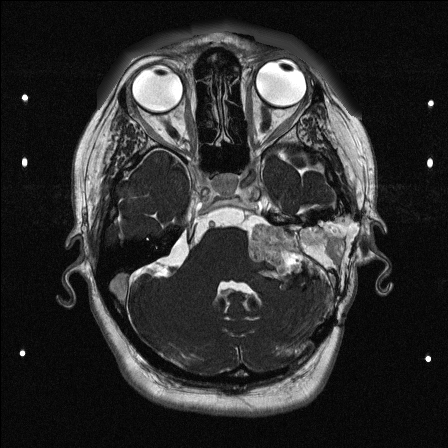
Axial MRI of the head at 1.5 T in a 54-year-old woman, acquired for Gamma Knife radiosurgery planning. The patient's right is on the left of the image.
High-resolution T2-weighted (CISS) image, slice 31/80 from the bottom; slice spacing 1.5 mm.
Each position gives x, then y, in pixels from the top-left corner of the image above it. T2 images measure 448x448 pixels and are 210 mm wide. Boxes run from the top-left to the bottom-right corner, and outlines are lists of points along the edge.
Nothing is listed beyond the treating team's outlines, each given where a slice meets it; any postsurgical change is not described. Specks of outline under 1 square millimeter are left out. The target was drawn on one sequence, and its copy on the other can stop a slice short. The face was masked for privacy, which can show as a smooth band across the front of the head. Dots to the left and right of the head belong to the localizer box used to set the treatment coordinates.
On the patient's left side there is a vestibular schwannoma: box left=247, top=223, right=299, bottom=275. On this slice it is 28 mm along its longest axis and 22 mm across.
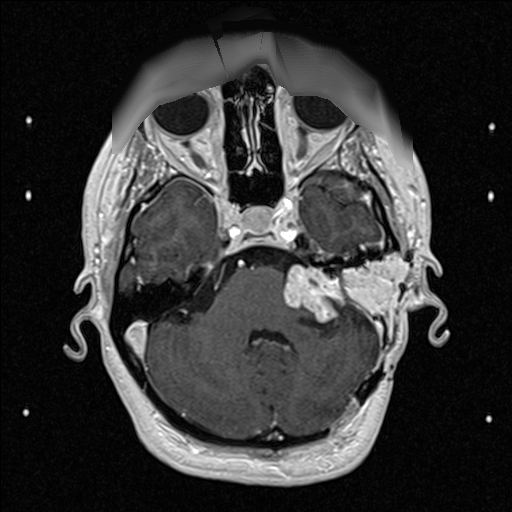
Nearly the same level, contrast-enhanced T1-weighted, slice 37/120.
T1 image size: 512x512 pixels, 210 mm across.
Schwannoma, box left=282, top=264, right=345, bottom=323. On this slice it is 28 mm along its longest axis and 22 mm across. It is bright after contrast.
Left vestibular schwannoma, 28 x 22 mm at its widest on T1, 20 mm craniocaudally; volume 4.2 cm³.